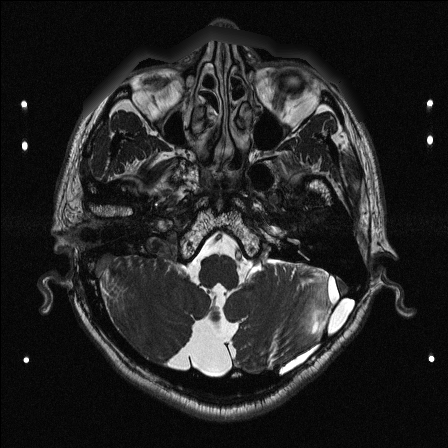
47-year-old male patient. Axial 1.5 T MRI through the skull base and posterior fossa, done to plan Gamma Knife treatment; right side of the patient on the left.
Slice 24 of 80, high-resolution T2-weighted (CISS) (1.5 mm spacing, numbered from below).
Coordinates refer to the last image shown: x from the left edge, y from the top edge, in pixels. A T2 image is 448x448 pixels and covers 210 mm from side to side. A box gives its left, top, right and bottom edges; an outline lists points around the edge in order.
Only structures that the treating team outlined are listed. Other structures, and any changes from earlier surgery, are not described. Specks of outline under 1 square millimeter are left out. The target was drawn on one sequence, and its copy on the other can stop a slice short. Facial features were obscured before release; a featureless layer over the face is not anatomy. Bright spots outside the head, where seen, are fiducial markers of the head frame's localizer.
Cochlea on the left, box left=288, top=238, right=292, bottom=242.
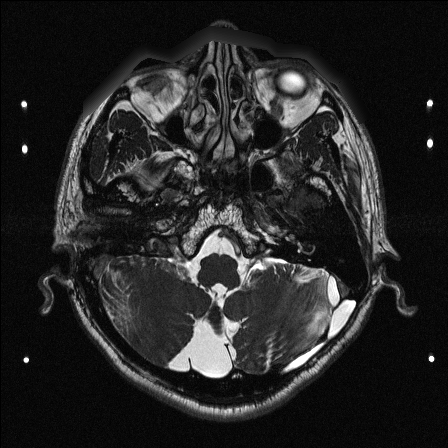
Next slice up, high-resolution T2-weighted (CISS) (25 of 80).
Cochlea on the left, box left=285, top=234, right=294, bottom=241.
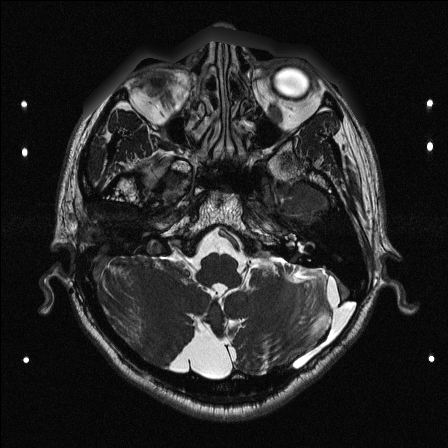
Next slice up, high-resolution T2-weighted (CISS) (26 of 80).
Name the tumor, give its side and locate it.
Acoustic neuroma (vestibular schwannoma) on the left, box left=253, top=251, right=271, bottom=259. It measures 8.6 x 3.2 mm on this slice (longest diameter and the width at right angles to it).
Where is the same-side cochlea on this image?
Cochlea on the left, 2 parts, box left=288, top=233, right=297, bottom=241; box left=284, top=236, right=288, bottom=240.
These levels pass through the lower part of the tumor, which is 16 mm tall in all.
At their closest over all slices, the outlines of the tumor and the cochlea are 2.6 mm apart.